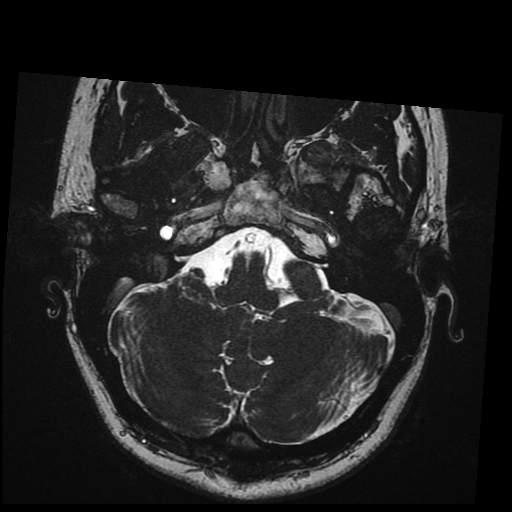
Axial 1.5 T MRI through the temporal bones and posterior fossa of a woman; standard radiological display.
Slice 23 of 68, heavily T2-weighted 3D FIESTA (0.5 mm spacing, numbered from below).
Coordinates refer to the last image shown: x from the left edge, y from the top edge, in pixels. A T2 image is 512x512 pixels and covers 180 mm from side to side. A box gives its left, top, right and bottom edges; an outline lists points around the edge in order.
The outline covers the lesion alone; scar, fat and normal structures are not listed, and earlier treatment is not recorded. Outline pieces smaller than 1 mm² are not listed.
Vestibular schwannoma on the left, box {"x1": 283, "y1": 259, "x2": 322, "y2": 301}. Longest in-plane diameter 18 mm, perpendicular width 12 mm. Its signal is lower than that of CSF on this sequence.
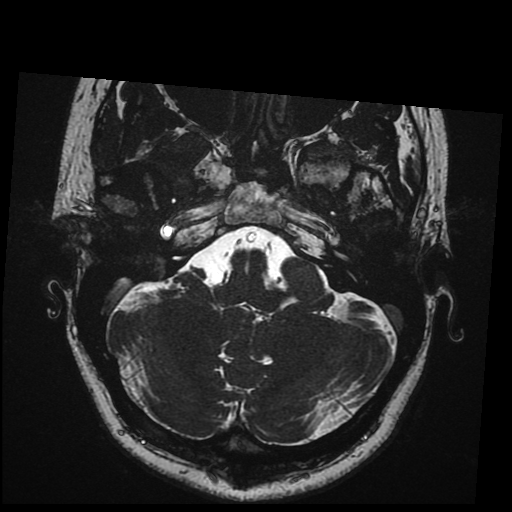
Slice 25 of 68.
Schwannoma, box {"x1": 280, "y1": 257, "x2": 325, "y2": 303}. Longest in-plane diameter 19 mm, perpendicular width 13 mm. It is darker than the cerebrospinal fluid.
These levels pass through the lower part of the tumor, which is 20 mm tall in all.